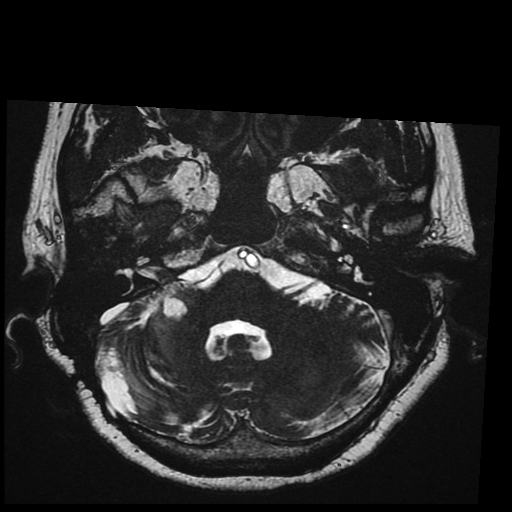
Axial 1.5 T MRI through the temporal bones and posterior fossa of a woman; standard radiological display.
Slice 27 of 64, FIESTA (0.5 mm spacing, numbered from below).
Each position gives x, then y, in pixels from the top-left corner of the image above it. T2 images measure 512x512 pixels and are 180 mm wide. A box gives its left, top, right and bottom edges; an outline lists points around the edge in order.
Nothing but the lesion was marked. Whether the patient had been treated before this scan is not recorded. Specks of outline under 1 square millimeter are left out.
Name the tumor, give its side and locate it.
On the patient's right side there is a vestibular schwannoma (acoustic neuroma): outline (x=156, y=272), (x=156, y=275), (x=160, y=278), (x=160, y=283), (x=162, y=285), (x=167, y=285), (x=170, y=281), (x=176, y=280), (x=175, y=273), (x=172, y=273), (x=170, y=270), (x=158, y=270). On this slice it is 7.5 mm along its longest axis and 5.9 mm across.
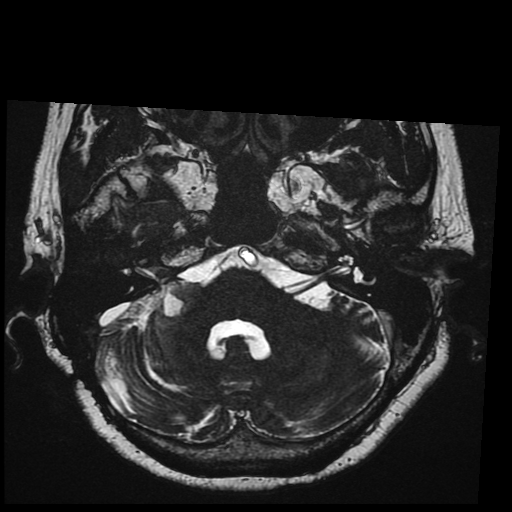
Slice 29 of 64, 1 mm higher.
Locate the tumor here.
Schwannoma, outline (x=156, y=273), (x=156, y=275), (x=162, y=280), (x=163, y=283), (x=169, y=283), (x=173, y=280), (x=178, y=279), (x=178, y=277), (x=176, y=276), (x=176, y=273), (x=170, y=269), (x=160, y=269). On this slice it is 8 mm along its longest axis and 5.3 mm across.
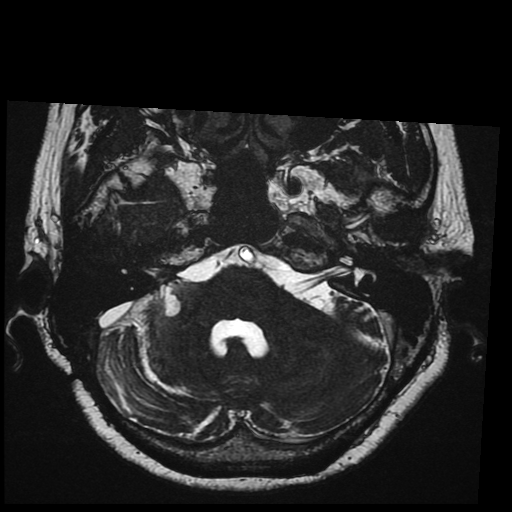
Slice 31 of 64, 1 mm higher.
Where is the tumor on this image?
Schwannoma, outline (x=157, y=276), (x=158, y=281), (x=161, y=283), (x=170, y=282), (x=171, y=280), (x=175, y=280), (x=177, y=278), (x=176, y=272), (x=172, y=268), (x=162, y=268), (x=160, y=273). On this slice it is 7.1 mm along its longest axis and 5.4 mm across. Its signal is lower than that of CSF on this sequence.
These levels pass through the middle part of the tumor, which is 12 mm tall in all.